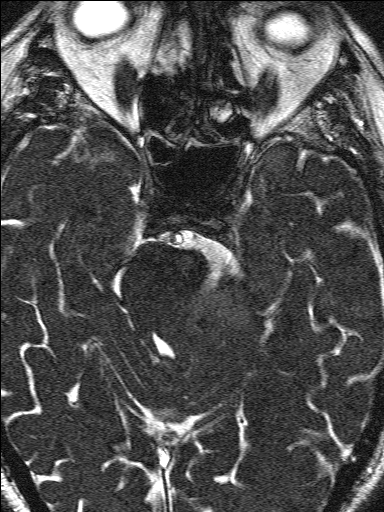
Axial MRI of the internal auditory canals at 1.5 T in a man, from routine clinical care. The patient's right is on the left of the image.
Slice 32 of 40, thin-slice T2-weighted CISS (0.9 mm spacing, numbered from below).
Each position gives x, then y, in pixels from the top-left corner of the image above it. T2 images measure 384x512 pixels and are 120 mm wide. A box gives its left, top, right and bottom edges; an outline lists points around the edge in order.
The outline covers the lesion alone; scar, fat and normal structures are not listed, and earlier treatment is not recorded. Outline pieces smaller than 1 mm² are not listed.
There is a left-sided vestibular schwannoma, outline (231 279), (219 280), (205 298), (184 310), (183 328), (186 335), (198 346), (218 348), (248 331), (245 296). It measures 23 x 21 mm on this slice (longest diameter and the width at right angles to it). Compared with the bright fluid it appears gray.
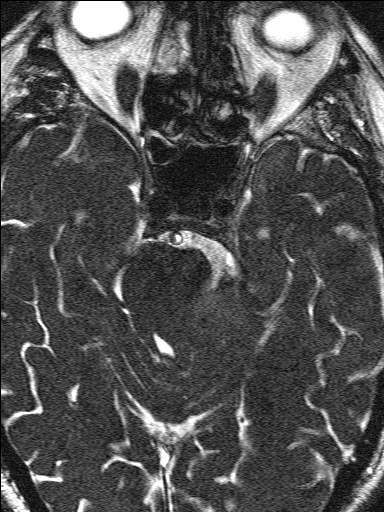
0.9 mm higher: slice 33/40.
Schwannoma, outline (229 275), (220 278), (217 291), (205 291), (196 295), (185 309), (184 335), (196 345), (211 349), (230 344), (239 339), (243 332), (245 313), (233 297), (234 281). It measures 24 x 19 mm on this slice (longest diameter and the width at right angles to it).
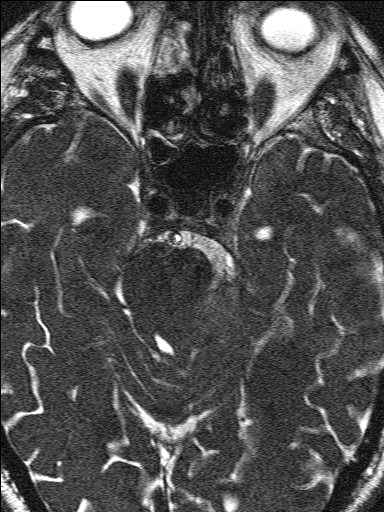
0.9 mm higher: slice 34/40.
Schwannoma, outline (230 279), (222 280), (215 292), (204 296), (175 315), (177 328), (195 349), (212 349), (233 340), (240 328), (243 298). It measures 24 x 20 mm on this slice (longest diameter and the width at right angles to it).
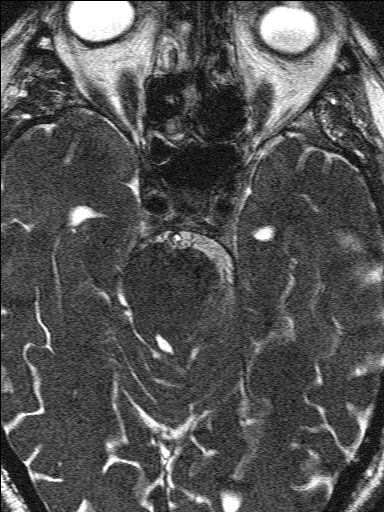
0.9 mm higher: slice 35/40.
Schwannoma, outline (230 285), (219 285), (202 315), (188 334), (191 345), (221 346), (235 336), (240 324), (240 317), (234 301), (234 291). It measures 22 x 13 mm on this slice (longest diameter and the width at right angles to it). It is darker than the cerebrospinal fluid.
These levels pass through the upper part of a left vestibular schwannoma that spans 34 mm from bottom to top.